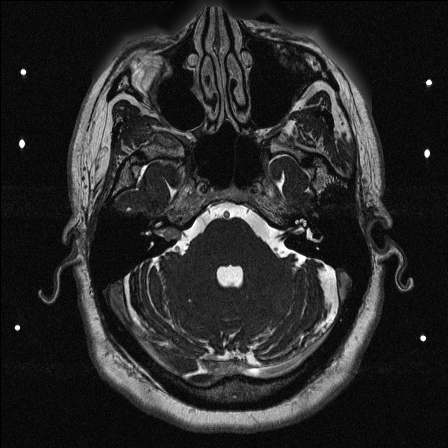
Axial MRI of the head at 1.5 T in a 47-year-old female patient, acquired for Gamma Knife radiosurgery planning. The patient's right is on the left of the image.
Slice 46 of 80, high-resolution T2-weighted (CISS) (1 mm spacing, numbered from below).
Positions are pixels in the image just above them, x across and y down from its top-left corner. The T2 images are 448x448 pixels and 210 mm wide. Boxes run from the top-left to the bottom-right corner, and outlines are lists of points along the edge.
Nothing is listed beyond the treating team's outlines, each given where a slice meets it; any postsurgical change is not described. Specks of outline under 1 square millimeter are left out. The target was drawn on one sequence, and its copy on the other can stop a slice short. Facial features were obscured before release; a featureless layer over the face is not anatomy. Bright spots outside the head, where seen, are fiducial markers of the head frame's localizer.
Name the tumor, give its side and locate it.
On the patient's right side there is a vestibular schwannoma (acoustic neuroma): box {"left": 163, "top": 227, "right": 181, "bottom": 241}. It measures 8.5 x 6.3 mm on this slice (longest diameter and the width at right angles to it). Compared with the bright fluid it appears gray.
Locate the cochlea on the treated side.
Cochlea on the right, box {"left": 155, "top": 222, "right": 161, "bottom": 227}.
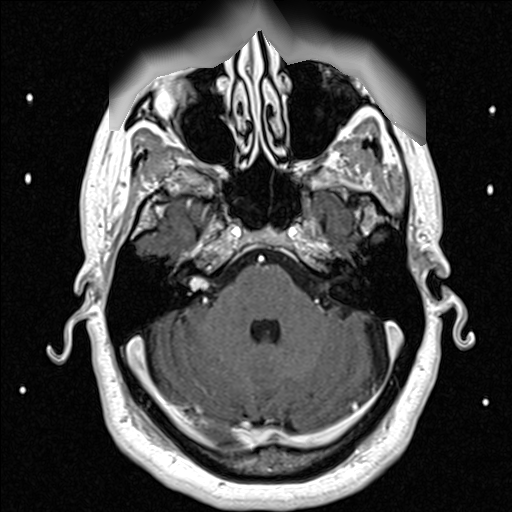
T1-weighted with contrast image at about the same level (slice 42 of 120).
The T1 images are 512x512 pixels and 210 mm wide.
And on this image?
Schwannoma, box {"left": 189, "top": 277, "right": 209, "bottom": 292}. It measures 8.2 x 6.3 mm on this slice (longest diameter and the width at right angles to it). Enhancement is strong and mostly uniform.
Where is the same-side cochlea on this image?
Cochlea on the right, box {"left": 179, "top": 269, "right": 188, "bottom": 276}.
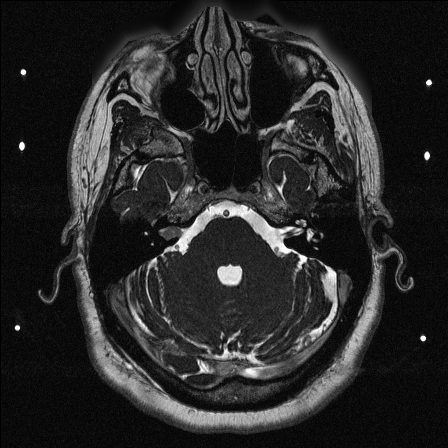
High-resolution T2-weighted (CISS), one slice higher (47/80).
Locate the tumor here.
Schwannoma, box {"left": 162, "top": 226, "right": 182, "bottom": 241}. It measures 9.2 x 6.7 mm on this slice (longest diameter and the width at right angles to it). Its signal is lower than that of CSF on this sequence.
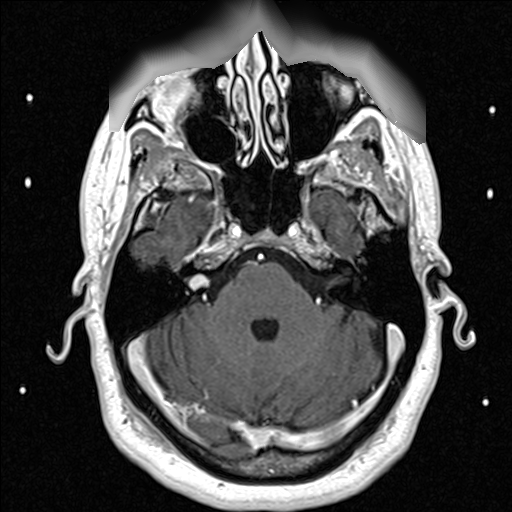
T1-weighted with contrast image at about the same level (slice 43 of 120).
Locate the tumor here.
Schwannoma, box {"left": 188, "top": 274, "right": 210, "bottom": 291}. It measures 9.2 x 6.7 mm on this slice (longest diameter and the width at right angles to it). The lesion enhances fairly homogeneously.
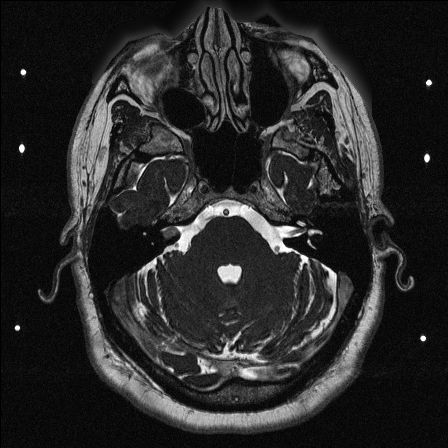
High-resolution T2-weighted (CISS), one slice higher (48/80).
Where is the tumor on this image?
Schwannoma, box {"left": 163, "top": 226, "right": 179, "bottom": 238}. It measures 7.7 x 5.3 mm on this slice (longest diameter and the width at right angles to it).
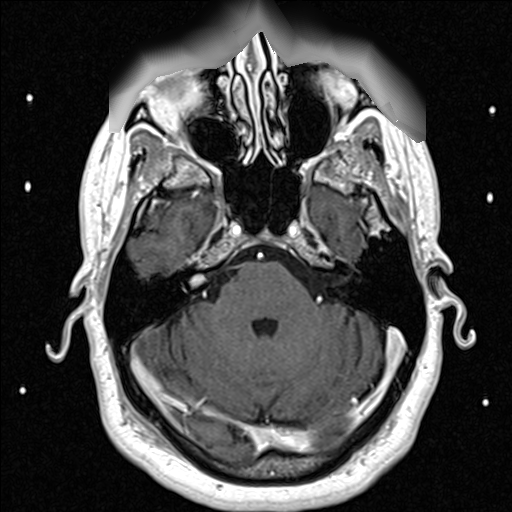
T1-weighted with contrast image at about the same level (slice 44 of 120).
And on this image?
Schwannoma, box {"left": 190, "top": 274, "right": 206, "bottom": 287}. It measures 7 x 4.9 mm on this slice (longest diameter and the width at right angles to it). It is bright after contrast. This slice clips the upper edge of the tumor.
The tumor is at its widest on T1 slice 43: 9.2 x 6.7 mm. Over all slices it is 6 mm tall, with a volume of 0.18 cm³.
At their closest over all slices, the outlines of the tumor and the cochlea are 2.6 mm apart.